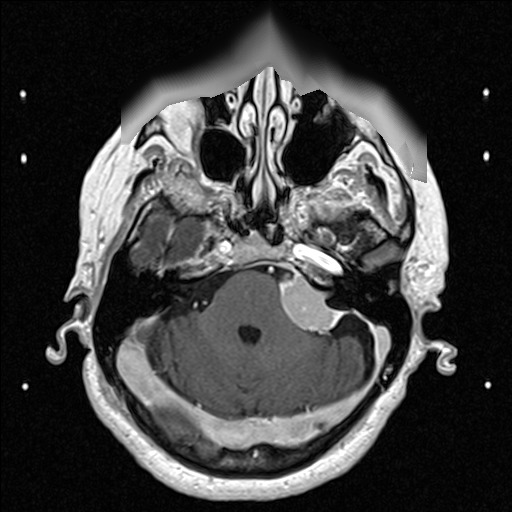
75-year-old woman. Axial 1.5 T MRI through the skull base and posterior fossa, done to plan Gamma Knife treatment; right side of the patient on the left.
Slice 40 of 120, T1-weighted with contrast (1.5 mm spacing, numbered from below).
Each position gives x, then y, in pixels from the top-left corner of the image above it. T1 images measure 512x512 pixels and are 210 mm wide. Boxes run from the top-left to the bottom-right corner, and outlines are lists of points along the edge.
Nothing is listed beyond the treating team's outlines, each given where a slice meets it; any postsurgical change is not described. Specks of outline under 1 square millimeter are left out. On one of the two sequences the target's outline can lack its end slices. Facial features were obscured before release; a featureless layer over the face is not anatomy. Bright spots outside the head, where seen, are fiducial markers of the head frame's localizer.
On the patient's left side there is a vestibular schwannoma: box left=279, top=273, right=341, bottom=331. Longest in-plane diameter 29 mm, perpendicular width 20 mm. Enhancement is strong and mostly uniform.
The left cochlea: 2 parts, box left=346, top=277, right=352, bottom=284; box left=341, top=279, right=345, bottom=285.
This level passes through the middle part of a left vestibular schwannoma that spans 24 mm from bottom to top.
At their closest over all slices, the outlines of the tumor and the cochlea are 5.6 mm apart.